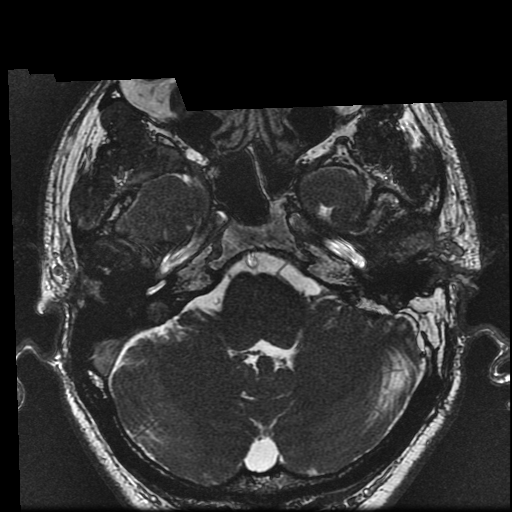
Routine clinical MRI of the inner ear region (axial, 1.5 T), man; right side of the patient on the left.
Slice 20 of 64, heavily T2-weighted 3D FIESTA (0.5 mm spacing, numbered from below).
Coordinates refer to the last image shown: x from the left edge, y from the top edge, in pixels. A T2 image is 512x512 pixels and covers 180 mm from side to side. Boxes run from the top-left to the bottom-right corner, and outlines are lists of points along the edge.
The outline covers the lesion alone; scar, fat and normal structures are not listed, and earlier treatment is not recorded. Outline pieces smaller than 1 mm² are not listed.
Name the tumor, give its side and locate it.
On the patient's left side there is a vestibular schwannoma: box {"left": 312, "top": 291, "right": 333, "bottom": 300}. On this slice it is 7.8 mm along its longest axis and 2.4 mm across. The tumor's outline begins on this slice and continues upward.
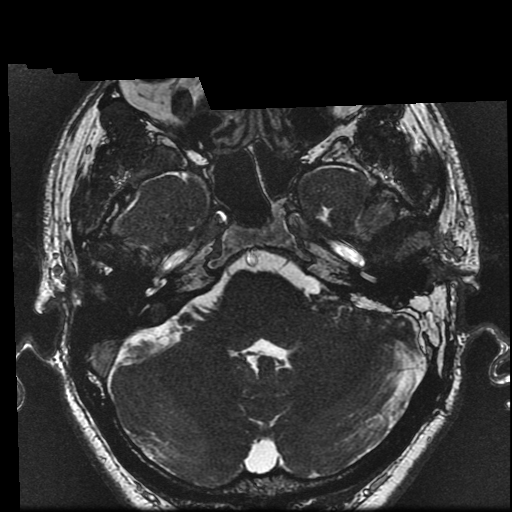
1 mm higher: slice 22/64.
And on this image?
Tumor: box {"left": 311, "top": 288, "right": 334, "bottom": 300}. On this slice it is 8.3 mm along its longest axis and 3.7 mm across.
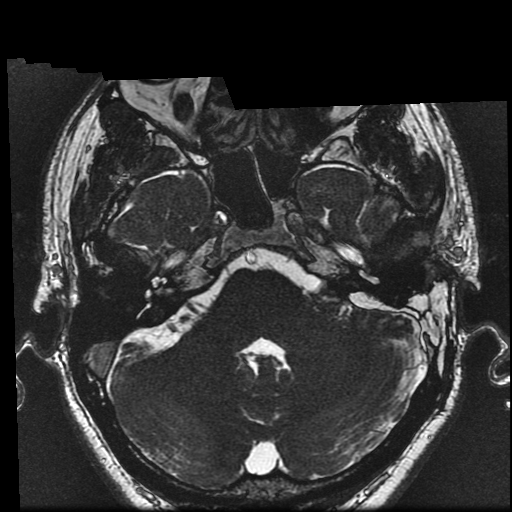
1 mm higher: slice 24/64.
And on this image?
Tumor: box {"left": 310, "top": 281, "right": 357, "bottom": 318}. On this slice it is 17 mm along its longest axis and 13 mm across. It is darker than the cerebrospinal fluid.
These levels pass through the lower part of a left vestibular schwannoma that spans 16 mm from bottom to top.